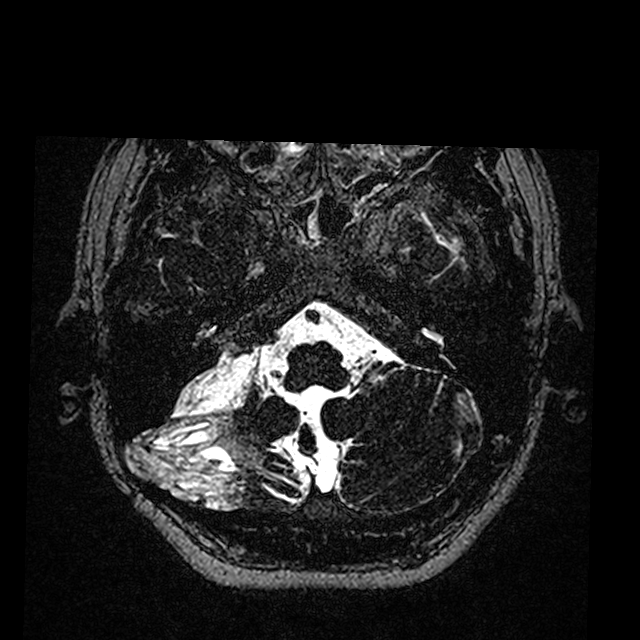
Routine MRI of the internal auditory meatuses and cerebellopontine angles, axial plane, 1.5 T, man. The patient's left is on the viewer's right.
T2-weighted 3D SPACE, slice 25 of 72 (counted upward, 0.6 mm apart).
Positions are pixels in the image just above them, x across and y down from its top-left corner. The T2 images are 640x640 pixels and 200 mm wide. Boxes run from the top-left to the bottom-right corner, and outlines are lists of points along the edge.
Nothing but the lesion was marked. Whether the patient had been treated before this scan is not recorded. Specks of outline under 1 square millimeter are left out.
Right acoustic neuroma (vestibular schwannoma): box {"left": 269, "top": 336, "right": 277, "bottom": 343}. On this slice it is 3.1 mm along its longest axis and 2.8 mm across. This slice clips the lower edge of the tumor.
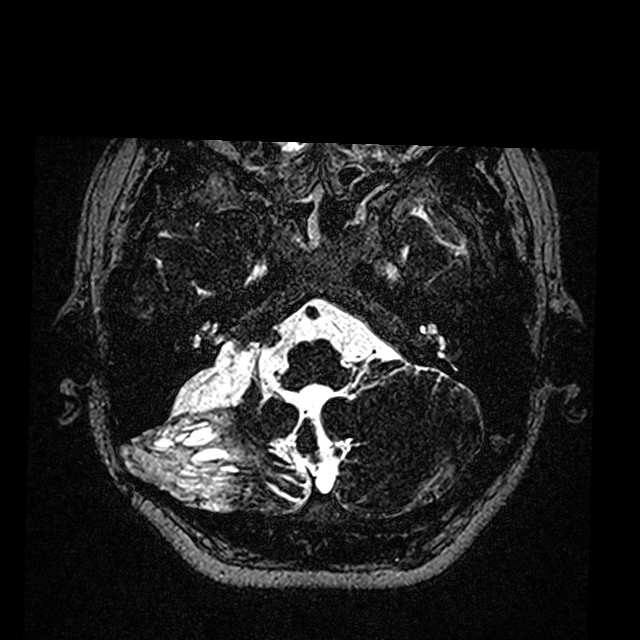
1.2 mm higher: slice 27/72.
The tumor on this image: box {"left": 266, "top": 332, "right": 280, "bottom": 346}. On this slice it is 4.9 mm along its longest axis and 4.1 mm across.
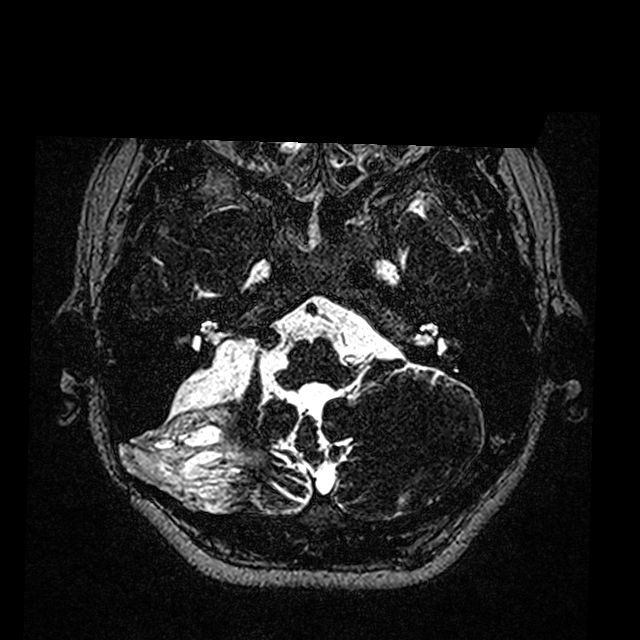
1.2 mm higher: slice 29/72.
The tumor on this image: box {"left": 260, "top": 327, "right": 279, "bottom": 349}. On this slice it is 7.1 mm along its longest axis and 6.1 mm across. Its signal is lower than that of CSF on this sequence.
These levels pass through the lower part of a right acoustic neuroma (vestibular schwannoma) that spans 13 mm from bottom to top.